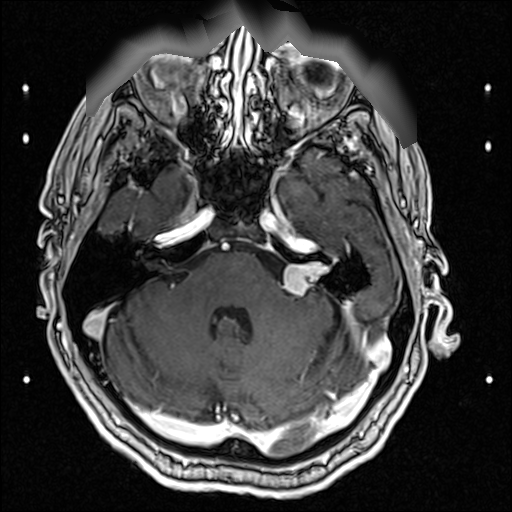
83-year-old male patient. Axial 3 T MRI through the skull base and posterior fossa, done to plan Gamma Knife treatment; right side of the patient on the left.
Slice 38 of 120, contrast-enhanced T1-weighted 3D gradient-echo (1.5 mm spacing, numbered from below).
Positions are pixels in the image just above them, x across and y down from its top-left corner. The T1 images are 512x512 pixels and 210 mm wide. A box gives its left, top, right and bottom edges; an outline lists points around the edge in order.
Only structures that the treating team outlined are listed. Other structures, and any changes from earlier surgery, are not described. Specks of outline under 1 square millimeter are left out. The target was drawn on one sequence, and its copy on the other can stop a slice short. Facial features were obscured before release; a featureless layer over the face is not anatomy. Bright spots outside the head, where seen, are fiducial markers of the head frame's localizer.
There is a left-sided vestibular schwannoma (acoustic neuroma), box {"left": 283, "top": 262, "right": 330, "bottom": 295}. It measures 20 x 13 mm on this slice (longest diameter and the width at right angles to it). The lesion enhances.
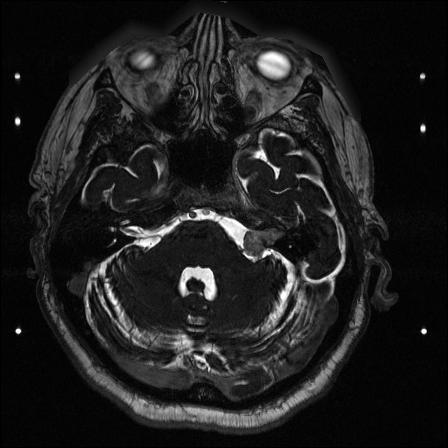
High-resolution T2-weighted (CISS) image at about the same level (slice 31 of 80).
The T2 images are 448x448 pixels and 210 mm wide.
Tumor: box {"left": 243, "top": 229, "right": 282, "bottom": 256}. It measures 19 x 13 mm on this slice (longest diameter and the width at right angles to it). It is darker than the cerebrospinal fluid.
Largest axial size 20 x 13 mm, craniocaudal extent 10 mm, volume 0.96 cm³ (from the T1 outlines on all slices).